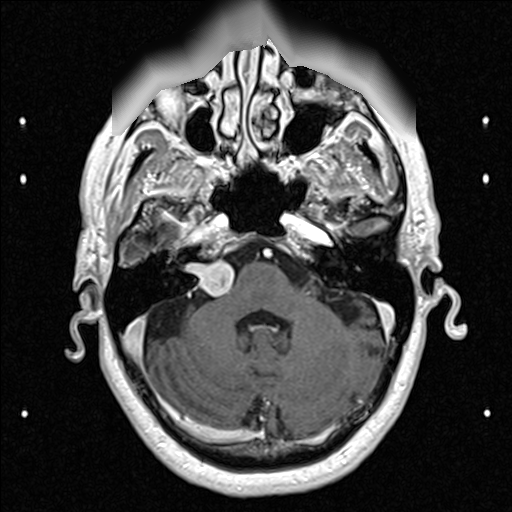
MRI through the posterior fossa, axial plane, 1.5 T. 76-year-old woman; planning study for stereotactic radiosurgery. Anterior is up and the patient's left is on the viewer's right.
Post-gadolinium T1-weighted, slice 37 of 120 (counted upward, 1.5 mm apart).
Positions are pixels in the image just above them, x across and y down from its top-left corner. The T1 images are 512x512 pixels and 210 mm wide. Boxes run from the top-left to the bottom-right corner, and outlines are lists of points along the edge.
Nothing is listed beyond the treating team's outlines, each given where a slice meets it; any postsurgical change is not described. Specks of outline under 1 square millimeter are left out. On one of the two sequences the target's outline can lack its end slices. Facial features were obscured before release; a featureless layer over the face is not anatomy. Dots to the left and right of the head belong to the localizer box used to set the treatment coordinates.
Right vestibular schwannoma: box {"x1": 185, "y1": 261, "x2": 234, "y2": 296}. On this slice it is 20 mm along its longest axis and 15 mm across. Enhancement is strong and mostly uniform.
The right cochlea: box {"x1": 178, "y1": 255, "x2": 187, "y2": 262}.
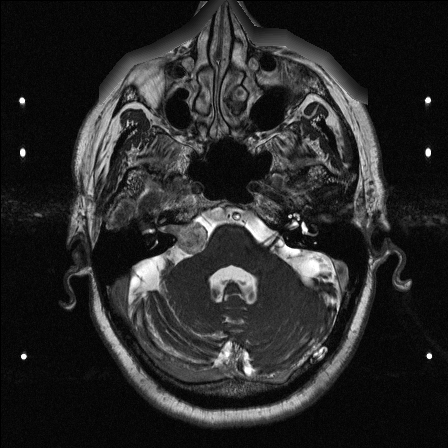
Heavily T2-weighted 3D CISS image at about the same level (slice 27 of 80).
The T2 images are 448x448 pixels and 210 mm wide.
Schwannoma, box {"x1": 165, "y1": 222, "x2": 208, "y2": 254}. On this slice it is 20 mm along its longest axis and 15 mm across. Compared with the bright fluid it appears gray.
The right cochlea: box {"x1": 160, "y1": 219, "x2": 166, "y2": 223}.
Largest axial size 20 x 15 mm, craniocaudal extent 16 mm, volume 1.7 cm³ (from the T1 outlines on all slices).
The shortest distance from the tumor to the cochlea, over all slices, is 2.4 mm.